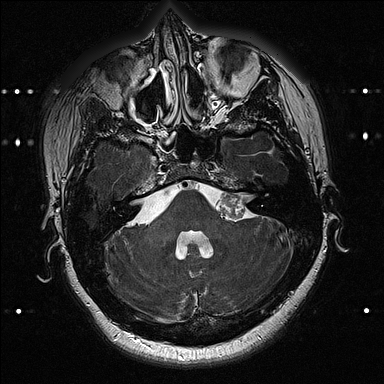
39-year-old woman. Axial 1.5 T MRI through the skull base and posterior fossa, done to plan Gamma Knife treatment; right side of the patient on the left.
High-resolution T2-weighted, slice 20 of 40 (counted upward, 1.5 mm apart).
FINDINGS:
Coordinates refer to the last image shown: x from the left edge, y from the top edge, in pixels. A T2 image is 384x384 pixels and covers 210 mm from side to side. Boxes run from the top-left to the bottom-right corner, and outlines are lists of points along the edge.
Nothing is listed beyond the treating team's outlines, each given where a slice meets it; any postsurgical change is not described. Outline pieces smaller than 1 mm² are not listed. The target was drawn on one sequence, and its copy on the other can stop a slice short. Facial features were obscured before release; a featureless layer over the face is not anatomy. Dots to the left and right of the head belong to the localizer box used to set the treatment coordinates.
Left vestibular schwannoma (acoustic neuroma): box (x1=218 y1=194 x2=246 y2=220). Longest in-plane diameter 16 mm, perpendicular width 15 mm.
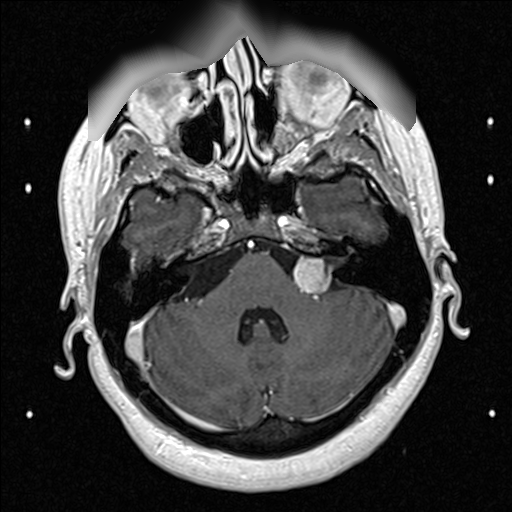
Nearly the same level, T1-weighted with contrast, slice 37/120.
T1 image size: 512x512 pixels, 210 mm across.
Tumor: box (x1=294 y1=258 x2=332 y2=294). Longest in-plane diameter 16 mm, perpendicular width 16 mm. It is bright after contrast.
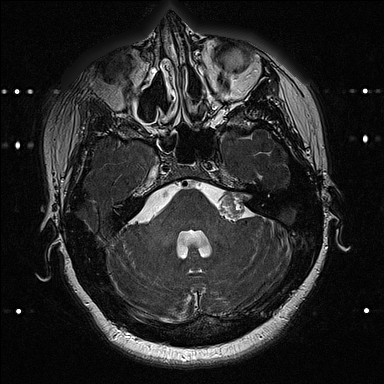
High-resolution T2-weighted, one slice higher (21/40).
Tumor: box (x1=218 y1=193 x2=245 y2=220). Longest in-plane diameter 16 mm, perpendicular width 15 mm.
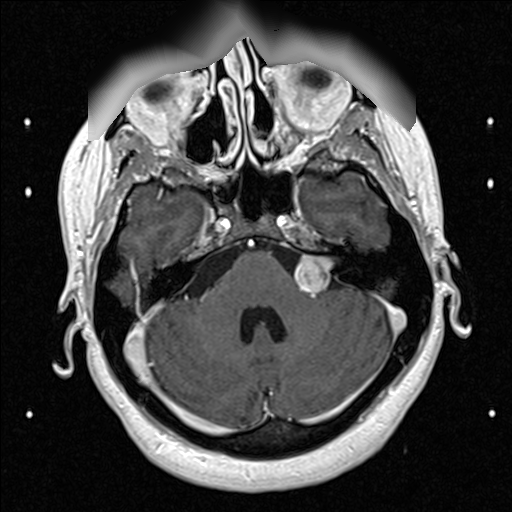
Nearly the same level, T1-weighted with contrast, slice 38/120.
Tumor: box (x1=294 y1=257 x2=333 y2=293). Longest in-plane diameter 17 mm, perpendicular width 15 mm.
Summary:
Largest axial size 17 x 15 mm, craniocaudal extent 16 mm, volume 1.9 cm³ (from the T1 outlines on all slices).